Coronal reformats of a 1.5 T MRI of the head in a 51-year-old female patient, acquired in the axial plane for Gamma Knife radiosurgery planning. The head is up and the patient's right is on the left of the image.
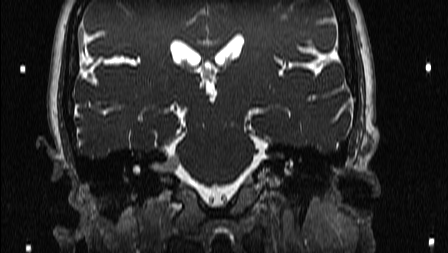
Coronal view, heavily T2-weighted 3D CISS.
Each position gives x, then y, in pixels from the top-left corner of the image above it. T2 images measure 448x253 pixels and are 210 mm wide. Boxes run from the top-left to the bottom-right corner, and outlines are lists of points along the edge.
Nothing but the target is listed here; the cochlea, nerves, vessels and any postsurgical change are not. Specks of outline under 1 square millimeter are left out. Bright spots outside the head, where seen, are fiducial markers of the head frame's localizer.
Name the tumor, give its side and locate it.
Right acoustic neuroma (vestibular schwannoma): box x1=151, y1=155, x2=180, y2=174. Transverse 14 mm, craniocaudal 8.9 mm in this plane. It is darker than the cerebrospinal fluid.
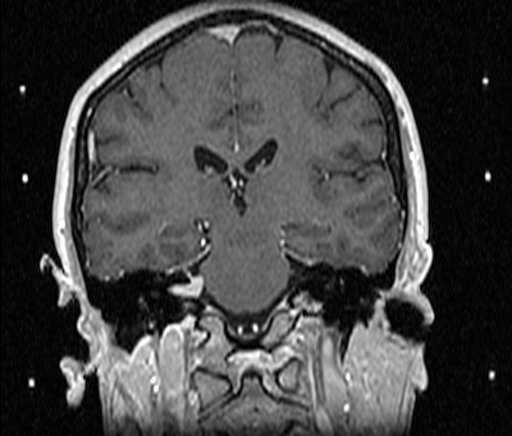
The same plane, contrast-enhanced T1-weighted 3D gradient-echo.
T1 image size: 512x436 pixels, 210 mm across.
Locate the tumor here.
Schwannoma, box x1=171, y1=277, x2=204, y2=298. Transverse 14 mm, craniocaudal 8.6 mm in this plane. It enhances strongly and fairly evenly.
Overall extent on T1: 16 mm transverse, 13 mm anteroposterior, 9 mm craniocaudal. Volume 0.68 cm³.